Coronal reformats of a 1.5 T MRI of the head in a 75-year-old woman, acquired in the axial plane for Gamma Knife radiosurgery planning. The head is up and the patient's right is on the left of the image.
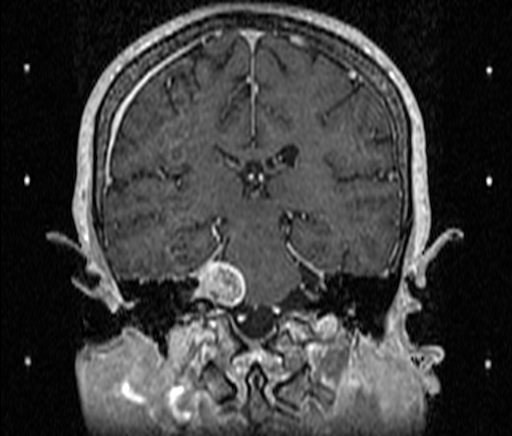
Coronal view 1/3 (anterior first), contrast-enhanced T1-weighted 3D gradient-echo.
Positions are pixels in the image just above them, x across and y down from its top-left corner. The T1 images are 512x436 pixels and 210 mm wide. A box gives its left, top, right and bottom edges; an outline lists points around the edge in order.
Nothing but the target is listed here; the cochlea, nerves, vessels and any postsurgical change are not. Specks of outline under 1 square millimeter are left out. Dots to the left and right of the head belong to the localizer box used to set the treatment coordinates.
Right vestibular schwannoma (acoustic neuroma): box left=192, top=262, right=246, bottom=306. Transverse 22 mm, craniocaudal 18 mm in this plane. The enhancement is patchy, and part of the lesion stays darker.
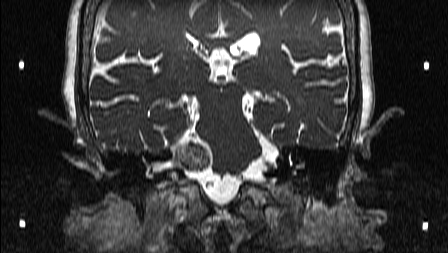
High-resolution T2-weighted (CISS), same coronal plane.
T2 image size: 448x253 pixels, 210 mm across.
The tumor on this image: box left=166, top=136, right=213, bottom=175. Transverse 22 mm, craniocaudal 18 mm in this plane.
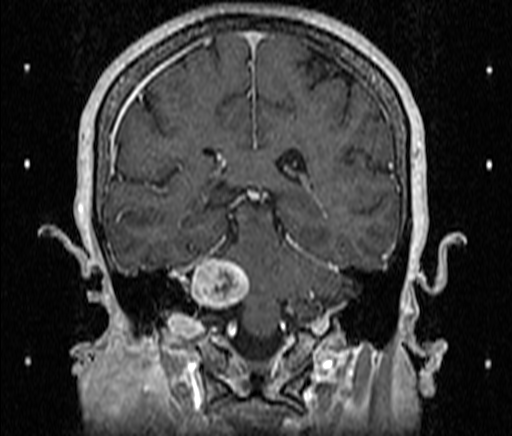
Coronal view 2/3 (anterior first), contrast-enhanced T1-weighted 3D gradient-echo.
The tumor on this image: box left=191, top=258, right=250, bottom=309. Transverse 24 mm, craniocaudal 21 mm in this plane.
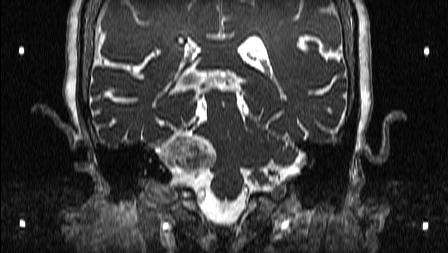
High-resolution T2-weighted (CISS), same coronal plane.
The tumor on this image: box left=165, top=133, right=217, bottom=178. Transverse 24 mm, craniocaudal 21 mm in this plane.
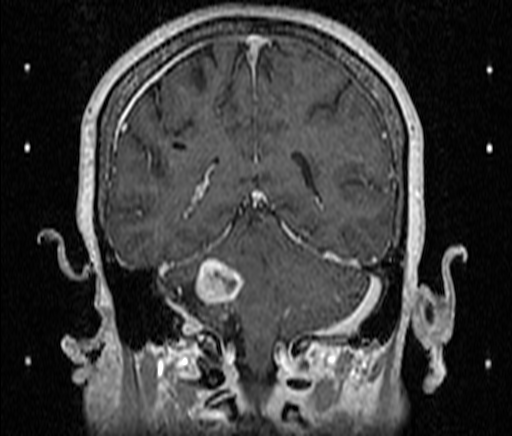
Coronal view 3/3 (anterior first), contrast-enhanced T1-weighted 3D gradient-echo.
The tumor on this image: box left=196, top=258, right=245, bottom=305. Transverse 20 mm, craniocaudal 19 mm in this plane.
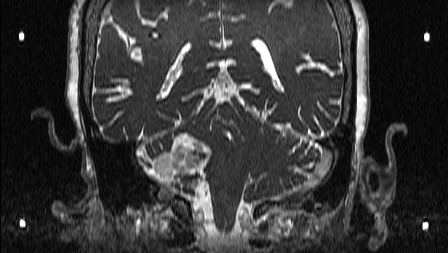
High-resolution T2-weighted (CISS), same coronal plane.
The tumor on this image: box left=170, top=133, right=212, bottom=174. Transverse 20 mm, craniocaudal 19 mm in this plane.
Overall extent on T1: 27 mm transverse, 27 mm anteroposterior, 22 mm craniocaudal. Volume 6.6 cm³.